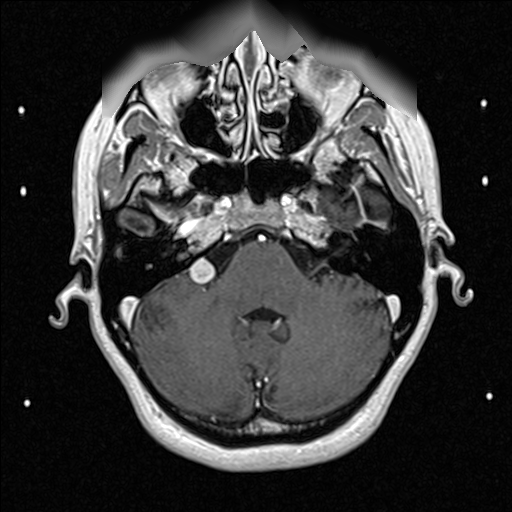
39-year-old female patient. Axial 1.5 T MRI through the skull base and posterior fossa, done to plan Gamma Knife treatment; right side of the patient on the left.
T1-weighted with contrast, slice 44 of 120 (counted upward, 1.5 mm apart).
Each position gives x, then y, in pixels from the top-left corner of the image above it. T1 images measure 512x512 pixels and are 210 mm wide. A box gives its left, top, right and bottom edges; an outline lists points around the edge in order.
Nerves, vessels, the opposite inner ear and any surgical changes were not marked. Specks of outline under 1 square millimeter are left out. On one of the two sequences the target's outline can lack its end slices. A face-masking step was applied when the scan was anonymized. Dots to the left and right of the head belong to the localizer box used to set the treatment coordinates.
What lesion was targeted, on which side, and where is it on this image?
On the patient's right side there is a vestibular schwannoma: box [189, 258, 215, 284]. Longest in-plane diameter 11 mm, perpendicular width 10 mm. The lesion enhances fairly homogeneously.
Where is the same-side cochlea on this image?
Cochlea on the right, box [164, 245, 176, 256].
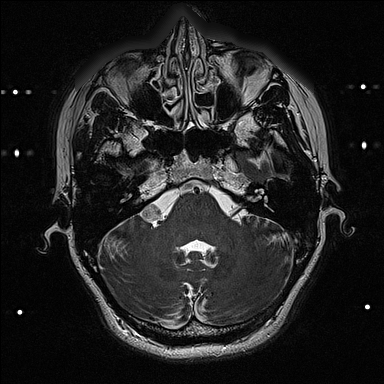
The matching thin-slice T2-weighted TSE slice (17 of 40).
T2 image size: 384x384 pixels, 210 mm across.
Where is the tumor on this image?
The tumor on this image: box [141, 203, 161, 222]. Longest in-plane diameter 11 mm, perpendicular width 11 mm. Compared with the bright fluid it appears gray.
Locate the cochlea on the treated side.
Cochlea on the right, box [123, 193, 132, 201].
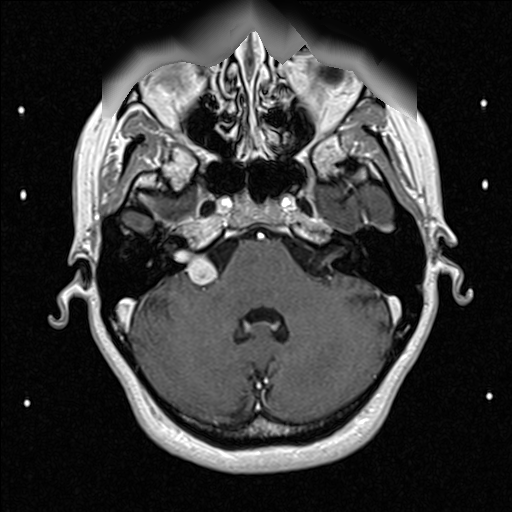
T1-weighted with contrast, one slice higher (45/120).
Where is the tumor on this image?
The tumor on this image: box [174, 251, 218, 285]. Longest in-plane diameter 20 mm, perpendicular width 11 mm. The lesion enhances.
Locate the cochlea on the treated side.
Cochlea on the right, box [164, 243, 176, 252].
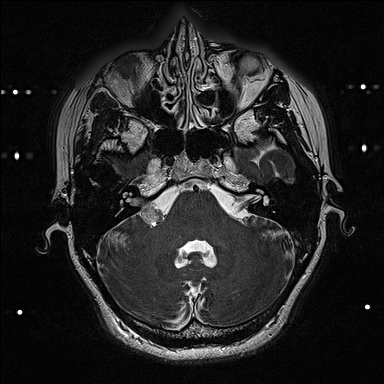
The matching thin-slice T2-weighted TSE slice (18 of 40).
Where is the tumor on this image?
The tumor on this image: box [130, 197, 163, 223]. Longest in-plane diameter 20 mm, perpendicular width 12 mm.
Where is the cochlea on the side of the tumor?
Cochlea on the right, box [123, 192, 132, 198].
These levels pass through the lower part of a right vestibular schwannoma that spans 15 mm from bottom to top.
At their closest over all slices, the outlines of the tumor and the cochlea are 1.3 mm apart.